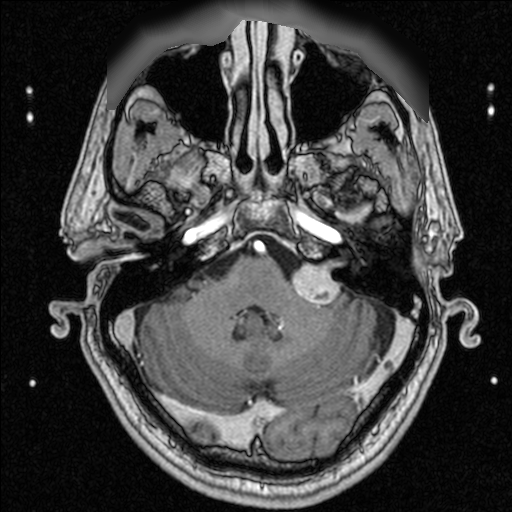
Stereotactic planning MRI (1.5 T), axial, 60-year-old man. Standard radiological display.
Post-gadolinium T1-weighted, slice 30 of 120 (counted upward, 1.5 mm apart).
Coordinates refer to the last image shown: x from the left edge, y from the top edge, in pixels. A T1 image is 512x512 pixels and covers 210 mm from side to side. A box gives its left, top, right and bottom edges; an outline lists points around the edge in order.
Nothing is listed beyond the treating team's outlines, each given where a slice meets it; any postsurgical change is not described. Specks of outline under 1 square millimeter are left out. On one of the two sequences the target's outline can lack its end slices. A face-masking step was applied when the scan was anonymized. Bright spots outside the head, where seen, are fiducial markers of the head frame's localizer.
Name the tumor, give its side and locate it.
There is a left-sided vestibular schwannoma, box left=293, top=264, right=339, bottom=305. It measures 20 x 18 mm on this slice (longest diameter and the width at right angles to it). The lesion enhances.
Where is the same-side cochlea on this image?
The left cochlea: box left=339, top=249, right=352, bottom=259.
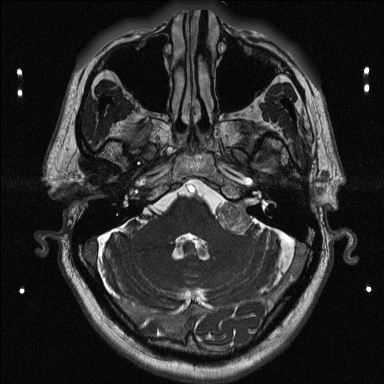
Nearly the same level, high-resolution T2-weighted (CISS), slice 21/80.
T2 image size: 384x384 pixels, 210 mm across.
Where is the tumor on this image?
Schwannoma, box left=217, top=201, right=252, bottom=233. It measures 21 x 19 mm on this slice (longest diameter and the width at right angles to it). Its signal is lower than that of CSF on this sequence.
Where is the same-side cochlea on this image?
The left cochlea: box left=252, top=191, right=262, bottom=198.
This level passes through the lower part of the tumor, which is 21 mm tall in all.
At their closest over all slices, the outlines of the tumor and the cochlea are 3.7 mm apart.